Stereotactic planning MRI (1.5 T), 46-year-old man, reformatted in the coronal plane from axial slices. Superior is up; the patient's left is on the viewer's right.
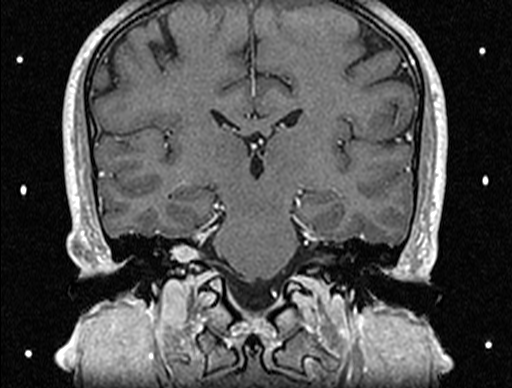
Coronal view, contrast-enhanced T1-weighted.
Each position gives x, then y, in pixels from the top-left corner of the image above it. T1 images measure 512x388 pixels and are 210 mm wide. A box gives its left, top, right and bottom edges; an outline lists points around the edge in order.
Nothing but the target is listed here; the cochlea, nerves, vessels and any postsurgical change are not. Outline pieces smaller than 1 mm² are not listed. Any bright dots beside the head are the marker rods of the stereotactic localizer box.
On the patient's right side there is a vestibular schwannoma: box {"x1": 170, "y1": 245, "x2": 200, "y2": 263}. Transverse 12 mm, craniocaudal 7.4 mm in this plane. It enhances strongly and fairly evenly.
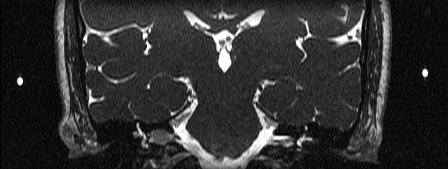
High-resolution T2-weighted (CISS), same coronal plane.
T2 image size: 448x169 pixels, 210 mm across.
Tumor: box {"x1": 149, "y1": 129, "x2": 175, "y2": 145}. Transverse 12 mm, craniocaudal 7.5 mm in this plane. Its signal is lower than that of CSF on this sequence.
From the outlines on all axial T1 slices, the tumor spans 12 mm from side to side, 7.3 mm from front to back and 9 mm from bottom to top; its volume is 0.26 cm³.